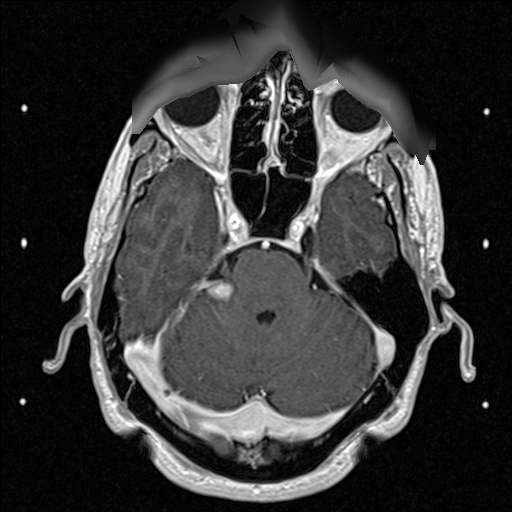
Stereotactic planning MRI (1.5 T), axial, 54-year-old man. Standard radiological display.
T1-weighted with contrast image, slice 52/120 from the bottom; slice spacing 1.5 mm.
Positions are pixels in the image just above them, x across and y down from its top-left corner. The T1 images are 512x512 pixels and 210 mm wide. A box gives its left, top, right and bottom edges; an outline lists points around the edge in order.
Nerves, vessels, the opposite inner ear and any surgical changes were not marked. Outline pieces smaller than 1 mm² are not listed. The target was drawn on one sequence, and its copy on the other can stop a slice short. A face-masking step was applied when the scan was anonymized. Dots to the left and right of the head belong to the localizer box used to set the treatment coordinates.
Right vestibular schwannoma (acoustic neuroma): box x1=208, y1=282, x2=233, y2=301. It measures 10 x 7.8 mm on this slice (longest diameter and the width at right angles to it). The lesion enhances fairly homogeneously.
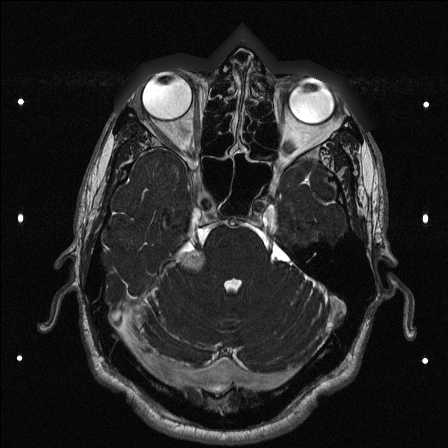
Nearly the same level, heavily T2-weighted 3D CISS, slice 33/80.
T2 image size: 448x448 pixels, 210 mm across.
Schwannoma, box x1=181, y1=252, x2=205, y2=271. It measures 11 x 9.1 mm on this slice (longest diameter and the width at right angles to it). Compared with the bright fluid it appears gray.
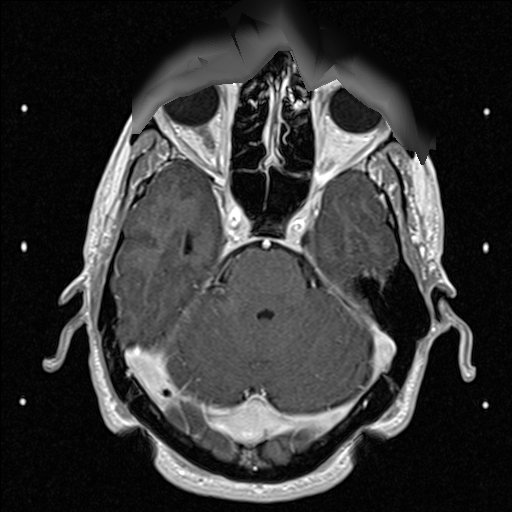
Slice 53 of 120, T1-weighted with contrast.
Schwannoma, box x1=215, y1=289, x2=223, y2=293. It measures 3.3 x 2.3 mm on this slice (longest diameter and the width at right angles to it). The tumor's outline ends on this slice.
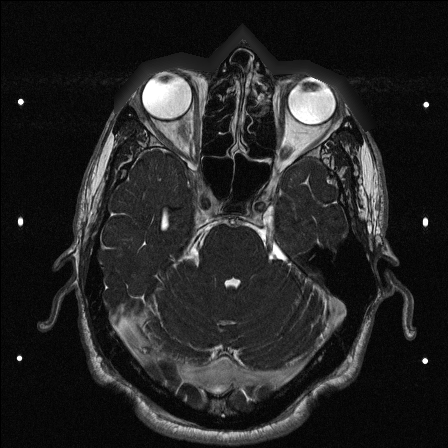
Nearly the same level, heavily T2-weighted 3D CISS, slice 34/80.
Schwannoma, box x1=186, y1=258, x2=198, y2=266. It measures 5.5 x 3.9 mm on this slice (longest diameter and the width at right angles to it).
These levels pass through the upper part of the tumor, which is 20 mm tall in all.